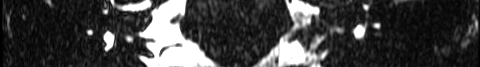
Coronal MRI of the internal auditory canals at 3 T in a male patient, from routine clinical care. The patient's right is on the left of the image.
Slice 49 of 85, thin-slice T2-weighted (0.3 mm spacing, numbered from anterior to posterior).
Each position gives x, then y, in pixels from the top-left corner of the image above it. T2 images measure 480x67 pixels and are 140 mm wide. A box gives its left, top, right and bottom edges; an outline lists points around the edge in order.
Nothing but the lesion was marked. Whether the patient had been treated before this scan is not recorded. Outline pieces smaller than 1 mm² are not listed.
Acoustic neuroma (vestibular schwannoma) on the left, outline (x=329, y=29), (x=319, y=20), (x=319, y=16), (x=312, y=16), (x=310, y=24), (x=300, y=27), (x=300, y=29), (x=296, y=31), (x=292, y=31), (x=293, y=38), (x=289, y=40), (x=289, y=42), (x=298, y=42), (x=302, y=47), (x=310, y=47), (x=310, y=45), (x=316, y=44), (x=315, y=40), (x=317, y=36), (x=328, y=33). Longest in-plane diameter 12 mm, perpendicular width 8.4 mm. Its signal is lower than that of CSF on this sequence.
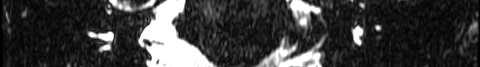
Slice 53 of 85.
Schwannoma, outline (x=322, y=15), (x=311, y=14), (x=311, y=22), (x=308, y=27), (x=297, y=27), (x=289, y=31), (x=287, y=39), (x=289, y=57), (x=294, y=58), (x=300, y=53), (x=308, y=52), (x=313, y=45), (x=321, y=44), (x=321, y=39), (x=324, y=35), (x=330, y=34), (x=329, y=29), (x=321, y=21). Longest in-plane diameter 16 mm, perpendicular width 9.9 mm. Compared with the bright fluid it appears gray.
These levels pass through the front part of a left acoustic neuroma (vestibular schwannoma) that spans 14 mm from front to back.